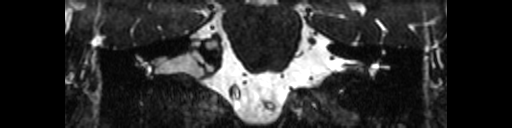
Routine clinical MRI of the inner ear region (coronal, 1.5 T), male patient; right side of the patient on the left. These are multiplanar reformats.
Heavily T2-weighted 3D CISS, slice 26 of 75 (counted from the front, 0.4 mm apart).
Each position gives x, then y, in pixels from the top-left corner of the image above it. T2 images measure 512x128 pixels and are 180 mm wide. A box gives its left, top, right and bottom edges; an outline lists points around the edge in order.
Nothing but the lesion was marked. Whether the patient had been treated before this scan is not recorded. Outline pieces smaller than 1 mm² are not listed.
On the patient's right side there is a vestibular schwannoma (acoustic neuroma): box {"left": 152, "top": 39, "right": 224, "bottom": 80}. On this slice it is 26 mm along its longest axis and 16 mm across. Compared with the bright fluid it appears gray.
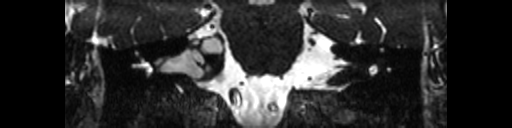
Slice 29 of 75.
Tumor: box {"left": 153, "top": 36, "right": 226, "bottom": 84}. On this slice it is 26 mm along its longest axis and 17 mm across.
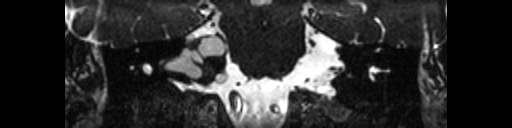
Slice 32 of 75.
Tumor: box {"left": 155, "top": 36, "right": 227, "bottom": 86}. On this slice it is 26 mm along its longest axis and 18 mm across.
Largest coronal size 26 x 17 mm, anteroposterior extent 24 mm, volume 5.1 cm³ (from the outlines on all slices).